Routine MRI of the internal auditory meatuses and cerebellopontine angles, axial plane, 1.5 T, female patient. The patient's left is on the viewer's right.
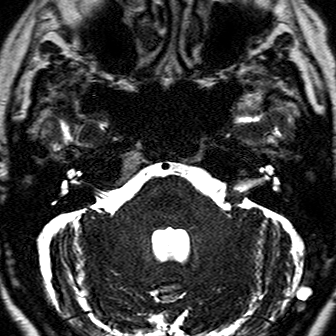
Heavily T2-weighted image, slice 18/40 from the bottom; slice spacing 0.7 mm.
FINDINGS:
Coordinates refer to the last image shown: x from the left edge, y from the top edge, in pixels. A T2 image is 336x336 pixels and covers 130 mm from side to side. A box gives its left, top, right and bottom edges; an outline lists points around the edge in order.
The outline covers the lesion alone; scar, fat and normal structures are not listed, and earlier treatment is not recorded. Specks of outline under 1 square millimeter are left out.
There is a left-sided vestibular schwannoma (acoustic neuroma), outline (229, 186), (228, 187), (228, 196), (226, 197), (226, 202), (231, 203), (231, 204), (236, 204), (236, 203), (242, 202), (243, 201), (243, 195), (239, 191), (233, 191), (231, 189), (231, 187). It measures 7.9 x 6.7 mm on this slice (longest diameter and the width at right angles to it). Compared with the bright fluid it appears gray.
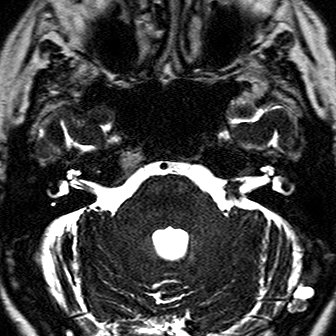
Slice 20 of 40, 1.4 mm higher.
Tumor: outline (228, 180), (228, 183), (226, 185), (227, 199), (228, 200), (236, 199), (241, 203), (244, 200), (244, 197), (239, 192), (239, 187), (240, 187), (241, 182), (234, 181), (234, 180). It measures 10 x 7.9 mm on this slice (longest diameter and the width at right angles to it). Its signal is lower than that of CSF on this sequence.
Impression:
The tumor is at its widest on slice 20: 10 x 7.9 mm. Over all slices it is 9.1 mm tall, with a volume of 0.18 cm³.